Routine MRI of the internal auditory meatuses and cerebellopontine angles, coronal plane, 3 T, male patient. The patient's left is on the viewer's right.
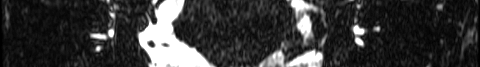
T2-weighted, slice 56 of 85 (counted from the front, 0.3 mm apart).
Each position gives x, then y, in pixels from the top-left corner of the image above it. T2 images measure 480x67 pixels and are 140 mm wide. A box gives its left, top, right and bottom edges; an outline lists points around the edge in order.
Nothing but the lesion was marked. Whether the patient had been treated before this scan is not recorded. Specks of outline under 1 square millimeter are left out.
On the patient's left side there is an acoustic neuroma (vestibular schwannoma): outline (324,11), (307,11), (313,22), (310,30), (312,36), (309,41), (306,41), (300,32), (290,32), (290,37), (286,40), (286,60), (311,49), (319,49), (323,44), (323,37), (330,34), (323,22). It measures 18 x 9.7 mm on this slice (longest diameter and the width at right angles to it). It is darker than the cerebrospinal fluid.
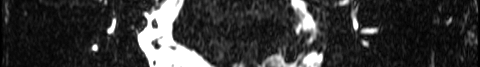
Slice 60 of 85, 1.2 mm further back.
The tumor on this image: outline (330,11), (322,11), (312,5), (307,7), (320,28), (318,31), (320,35), (310,44), (306,42), (308,33), (293,35), (285,45), (283,62), (293,62), (302,53), (323,48), (322,39), (329,33), (323,21), (331,15). It measures 20 x 12 mm on this slice (longest diameter and the width at right angles to it). Compared with the bright fluid it appears gray.
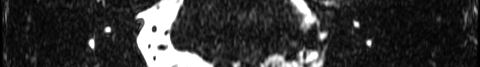
Slice 64 of 85, 1.2 mm further back.
The tumor on this image: 2 parts, outline (316,26), (312,26), (308,30), (301,32), (299,35), (297,35), (297,41), (288,45), (288,53), (285,57), (286,61), (295,60), (297,55), (304,50), (322,49), (325,47), (325,42), (316,37); box (x1=308 y1=5 x2=334 y2=19).
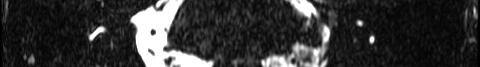
Slice 68 of 85, 1.2 mm further back.
The tumor on this image: 2 parts, outline (317,23), (312,23), (308,30), (302,32), (301,40), (300,40), (300,47), (323,47), (323,41), (319,37), (319,35), (321,33), (321,29), (318,28); box (x1=317 y1=8 x2=338 y2=18).
These levels pass through the middle part of the tumor, which measures 14 mm from front to back in all.